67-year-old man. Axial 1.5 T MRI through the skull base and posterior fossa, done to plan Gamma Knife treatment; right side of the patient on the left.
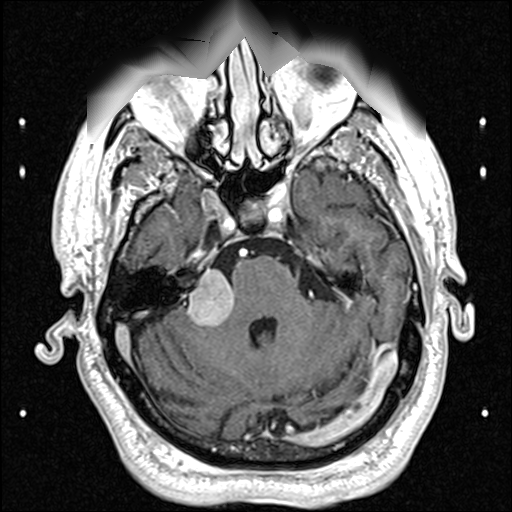
T1-weighted with contrast, slice 37 of 120 (counted upward, 1.5 mm apart).
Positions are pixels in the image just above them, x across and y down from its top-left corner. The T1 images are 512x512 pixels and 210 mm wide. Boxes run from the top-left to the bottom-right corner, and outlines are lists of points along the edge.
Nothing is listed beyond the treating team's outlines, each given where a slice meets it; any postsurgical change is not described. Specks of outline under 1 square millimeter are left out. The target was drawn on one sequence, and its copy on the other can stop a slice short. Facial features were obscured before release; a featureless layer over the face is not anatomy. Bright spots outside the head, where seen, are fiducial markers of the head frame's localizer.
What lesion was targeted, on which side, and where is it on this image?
Acoustic neuroma (vestibular schwannoma) on the right, outline (210 270), (218 271), (223 275), (234 295), (233 306), (228 317), (218 326), (198 324), (189 315), (190 294), (198 287), (206 272). Longest in-plane diameter 23 mm, perpendicular width 18 mm. It enhances strongly and fairly evenly.
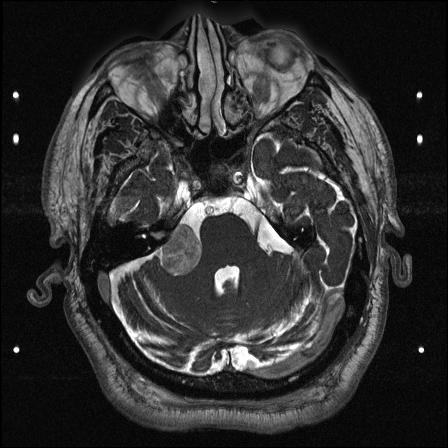
The matching CISS slice (16 of 80).
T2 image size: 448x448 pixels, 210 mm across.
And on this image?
The tumor on this image: outline (181 224), (177 226), (170 240), (163 245), (162 264), (170 272), (187 273), (196 266), (201 256), (202 247), (192 229), (188 226). Longest in-plane diameter 23 mm, perpendicular width 18 mm. Compared with the bright fluid it appears gray.
This level passes through the middle part of a right acoustic neuroma (vestibular schwannoma) that spans 22 mm from bottom to top.